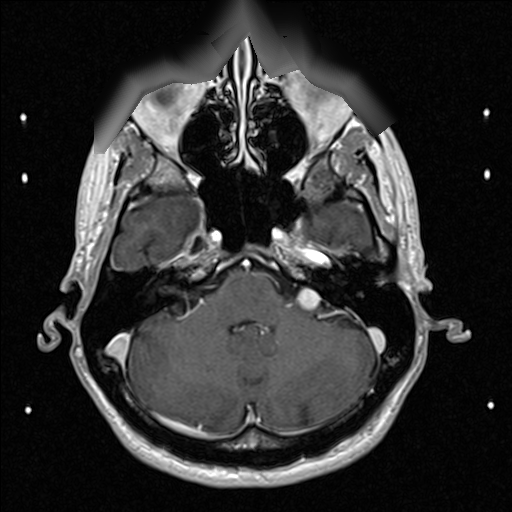
MRI through the posterior fossa, axial plane, 1.5 T. 48-year-old man; planning study for stereotactic radiosurgery. Anterior is up and the patient's left is on the viewer's right.
Post-gadolinium T1-weighted, slice 35 of 120 (counted upward, 1.5 mm apart).
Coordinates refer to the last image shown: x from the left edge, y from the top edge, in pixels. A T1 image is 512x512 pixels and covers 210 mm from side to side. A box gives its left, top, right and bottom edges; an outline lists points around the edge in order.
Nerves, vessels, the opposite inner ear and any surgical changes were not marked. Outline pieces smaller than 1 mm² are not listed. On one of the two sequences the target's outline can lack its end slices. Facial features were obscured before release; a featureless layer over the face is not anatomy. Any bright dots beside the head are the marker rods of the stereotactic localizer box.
Vestibular schwannoma on the left, outline (301,290), (306,289), (311,291), (319,296), (320,302), (316,308), (311,311), (305,310), (301,308), (297,301), (297,297). Longest in-plane diameter 9.6 mm, perpendicular width 8.5 mm. The lesion enhances fairly homogeneously.
Left cochlea: box (x1=331 y1=275 x2=343 y2=282).
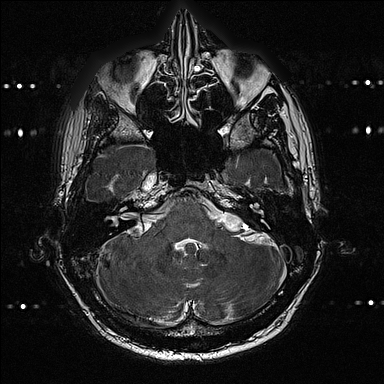
Thin-slice T2-weighted TSE image at about the same level (slice 24 of 40).
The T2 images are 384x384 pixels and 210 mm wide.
Schwannoma, outline (243,224), (239,230), (235,232), (228,230), (226,227), (224,221), (227,215), (232,214), (240,218), (243,221). Longest in-plane diameter 10 mm, perpendicular width 9.3 mm.
Left cochlea: box (x1=250 y1=203 x2=260 y2=210).
This level passes through the lower part of a left vestibular schwannoma that spans 16 mm from bottom to top.
The shortest distance from the tumor to the cochlea, over all slices, is 2.2 mm.